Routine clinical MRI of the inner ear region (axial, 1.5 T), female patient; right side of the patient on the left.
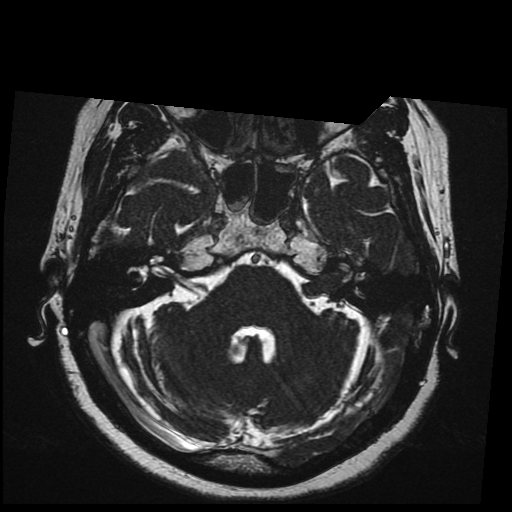
Heavily T2-weighted 3D FIESTA, slice 37 of 64 (counted upward, 0.5 mm apart).
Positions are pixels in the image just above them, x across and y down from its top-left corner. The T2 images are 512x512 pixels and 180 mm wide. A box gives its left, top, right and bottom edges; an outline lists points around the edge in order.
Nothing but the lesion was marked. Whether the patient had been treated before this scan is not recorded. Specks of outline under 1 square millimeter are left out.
There is a left-sided acoustic neuroma (vestibular schwannoma), outline (344,272), (332,271), (330,273), (321,275), (318,278), (305,283), (302,286), (302,290), (304,291), (304,296), (316,298), (319,295), (331,293), (338,290), (342,285), (342,280), (344,279), (345,276). On this slice it is 16 mm along its longest axis and 8 mm across. It is darker than the cerebrospinal fluid.
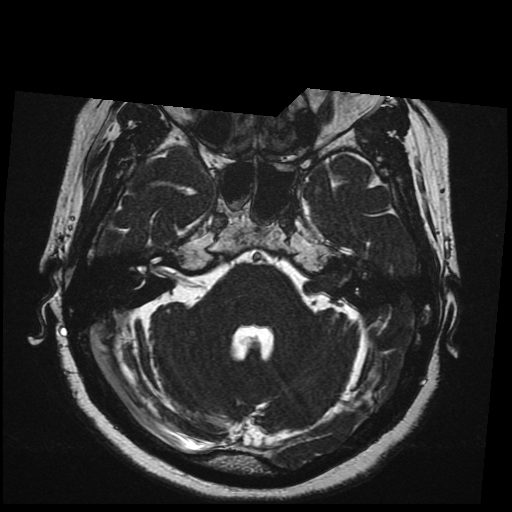
Slice 39 of 64.
Tumor: outline (343,276), (336,272), (325,274), (325,275), (317,275), (315,278), (312,278), (311,280), (307,281), (305,283), (304,292), (307,295), (316,295), (317,293), (331,292), (341,285). On this slice it is 15 mm along its longest axis and 7.3 mm across. Its signal is lower than that of CSF on this sequence.
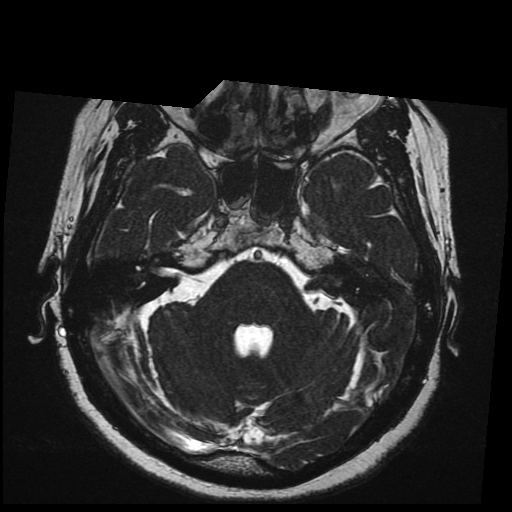
Slice 41 of 64.
Tumor: outline (304,289), (305,290), (326,290), (326,289), (330,288), (331,286), (335,285), (337,283), (337,280), (335,277), (333,277), (331,275), (314,275), (311,278), (311,280), (306,284). On this slice it is 12 mm along its longest axis and 6.1 mm across.
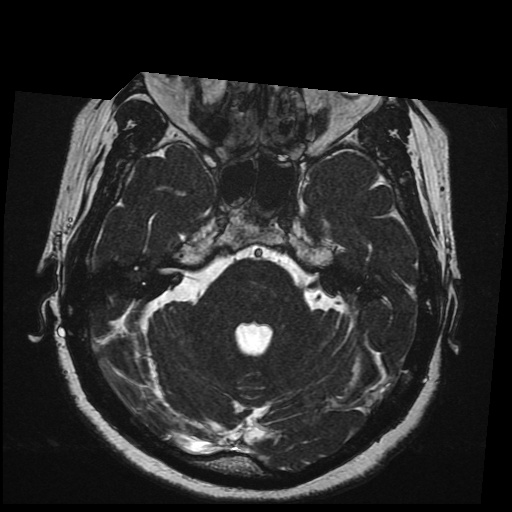
Slice 43 of 64.
Tumor: box (x1=307 y1=280 x2=319 y2=288). On this slice it is 4.7 mm along its longest axis and 2.5 mm across.
These levels pass through the upper part of the tumor, which is 7 mm tall in all.